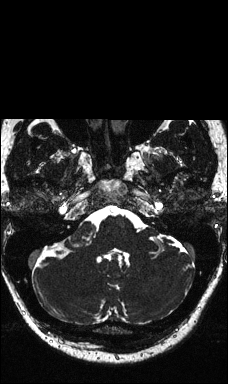
Axial MRI of the internal auditory canals at 1.5 T in a woman, from routine clinical care. The patient's right is on the left of the image.
High-resolution T2-weighted (CISS), slice 13 of 48 (counted upward, 0.6 mm apart).
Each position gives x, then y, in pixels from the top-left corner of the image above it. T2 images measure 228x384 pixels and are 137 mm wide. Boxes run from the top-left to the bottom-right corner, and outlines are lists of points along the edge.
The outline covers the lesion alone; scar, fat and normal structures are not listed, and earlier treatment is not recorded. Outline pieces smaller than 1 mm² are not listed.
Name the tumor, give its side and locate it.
There is a right-sided acoustic neuroma (vestibular schwannoma), outline (x=92, y=222), (x=86, y=221), (x=80, y=227), (x=73, y=231), (x=70, y=237), (x=70, y=242), (x=73, y=247), (x=85, y=248), (x=94, y=242), (x=96, y=238), (x=96, y=228), (x=94, y=227). It measures 19 x 14 mm on this slice (longest diameter and the width at right angles to it). Its signal is lower than that of CSF on this sequence.
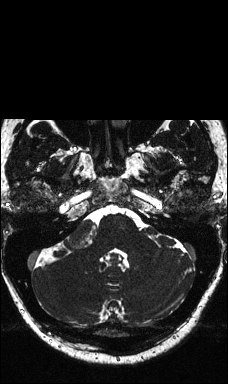
Slice 15 of 48, 1.2 mm higher.
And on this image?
The tumor on this image: outline (x=92, y=220), (x=83, y=220), (x=71, y=232), (x=69, y=236), (x=69, y=245), (x=72, y=249), (x=75, y=249), (x=77, y=251), (x=82, y=251), (x=88, y=248), (x=89, y=246), (x=91, y=246), (x=95, y=242), (x=95, y=239), (x=98, y=236), (x=98, y=225), (x=95, y=224). It measures 21 x 15 mm on this slice (longest diameter and the width at right angles to it).
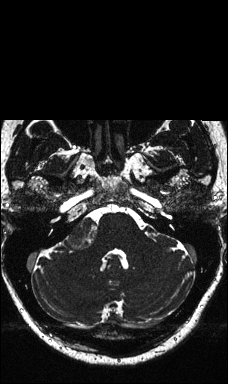
Slice 17 of 48, 1.2 mm higher.
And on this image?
The tumor on this image: outline (x=92, y=218), (x=85, y=218), (x=80, y=223), (x=77, y=223), (x=77, y=225), (x=68, y=235), (x=67, y=239), (x=68, y=245), (x=74, y=251), (x=84, y=251), (x=90, y=248), (x=97, y=240), (x=99, y=227). It measures 22 x 17 mm on this slice (longest diameter and the width at right angles to it). Compared with the bright fluid it appears gray.
These levels pass through the lower part of a right acoustic neuroma (vestibular schwannoma) that spans 17 mm from bottom to top.